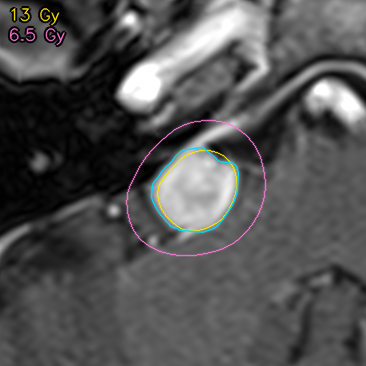
Gamma Knife treatment plan for a 62-year-old woman, shown on enlarged axial MRI (50 mm across). The patient's right is on the left of the image.
Contrast-enhanced T1-weighted 3D gradient-echo, lower part of the target.
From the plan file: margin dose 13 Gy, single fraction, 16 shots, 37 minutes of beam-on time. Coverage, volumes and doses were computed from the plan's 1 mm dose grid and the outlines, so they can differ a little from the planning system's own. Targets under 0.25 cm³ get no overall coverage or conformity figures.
Cyan: the target, a right vestibular schwannoma. Yellow: the 13 Gy prescription isodose line. Pink: the 6.5 Gy line, half the prescription. The prescription line covers about 88% of the target on this slice.
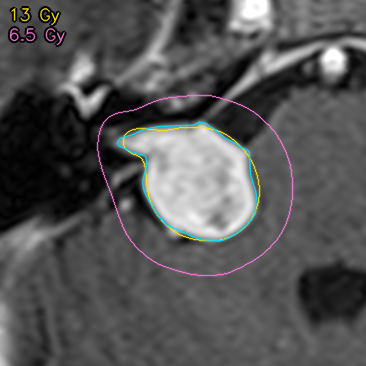
Contrast-enhanced T1-weighted 3D gradient-echo, largest cross-section of the target.
The prescription line covers about 98% of the target on this slice.
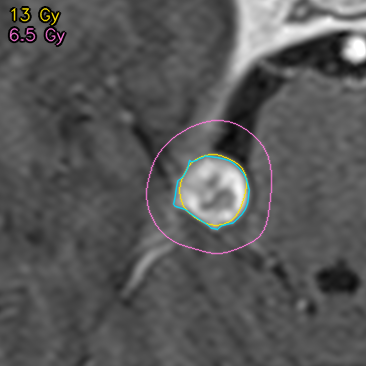
Contrast-enhanced T1-weighted 3D gradient-echo, upper part of the target.
The prescription line covers about 92% of the target on this slice.
Target 2.6 cm³; prescription isodose volume 2.7 cm³; coverage ~95%; selectivity ~0.93; Paddick conformity index ~0.89; gradient index ~2.9; maximum dose ~26 Gy (prescription at the 51% isodose).